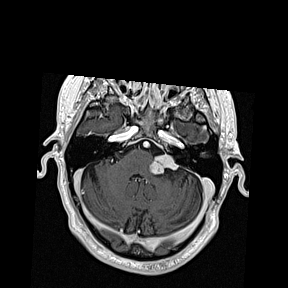
Routine MRI of the internal auditory meatuses and cerebellopontine angles, axial plane, 1.5 T, male patient. The patient's left is on the viewer's right.
Contrast-enhanced T1-weighted image, slice 35/120 from the bottom; slice spacing 1.5 mm.
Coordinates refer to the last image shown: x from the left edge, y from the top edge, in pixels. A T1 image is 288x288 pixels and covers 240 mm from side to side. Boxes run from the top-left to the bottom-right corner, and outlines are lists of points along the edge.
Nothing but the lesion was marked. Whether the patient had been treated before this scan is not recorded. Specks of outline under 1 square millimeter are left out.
Left vestibular schwannoma: outline (x=149, y=164), (x=149, y=171), (x=154, y=175), (x=162, y=175), (x=164, y=173), (x=165, y=168), (x=169, y=168), (x=170, y=170), (x=173, y=170), (x=173, y=171), (x=177, y=170), (x=179, y=168), (x=179, y=165), (x=177, y=165), (x=174, y=162), (x=173, y=158), (x=169, y=155), (x=156, y=156). Longest in-plane diameter 25 mm, perpendicular width 17 mm. The lesion enhances.
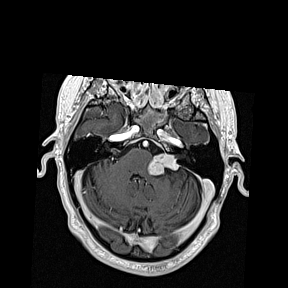
Slice 36 of 120, 1.5 mm higher.
Tumor: outline (x=175, y=155), (x=161, y=153), (x=159, y=155), (x=154, y=156), (x=147, y=165), (x=148, y=173), (x=153, y=176), (x=161, y=176), (x=164, y=175), (x=165, y=168), (x=168, y=168), (x=171, y=171), (x=177, y=171), (x=179, y=169), (x=179, y=165), (x=176, y=162), (x=177, y=158), (x=175, y=158). Longest in-plane diameter 27 mm, perpendicular width 19 mm. It enhances and is brighter than brain.
These levels pass through the middle part of the tumor, which is 30 mm tall in all.